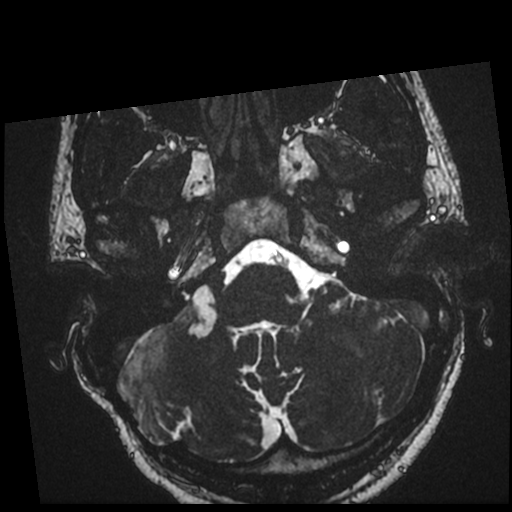
Axial MRI of the internal auditory canals at 1.5 T in a male patient, from routine clinical care. The patient's right is on the left of the image.
Slice 28 of 84, high-resolution T2-weighted (FIESTA) (0.4 mm spacing, numbered from below).
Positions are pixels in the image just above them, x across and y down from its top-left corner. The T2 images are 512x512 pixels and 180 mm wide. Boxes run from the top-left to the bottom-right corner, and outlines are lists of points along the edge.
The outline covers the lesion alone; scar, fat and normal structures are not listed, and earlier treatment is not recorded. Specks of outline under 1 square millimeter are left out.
On the patient's right side there is a vestibular schwannoma: outline (225,271), (215,273), (194,291), (192,303), (198,322), (188,326), (189,335), (196,335), (199,339), (202,339), (212,332), (218,318), (213,304), (216,303), (216,297), (225,287). Longest in-plane diameter 26 mm, perpendicular width 12 mm.
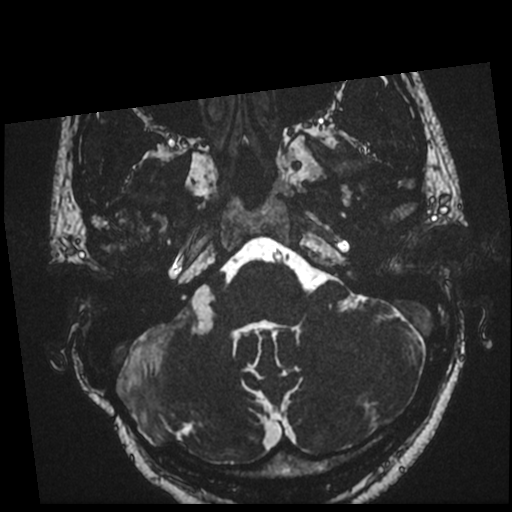
1.2 mm higher: slice 31/84.
Schwannoma, outline (223,271), (218,271), (212,275), (204,284), (198,286), (193,293), (191,304), (197,314), (197,322), (188,328), (191,335), (201,337), (210,334), (212,331), (212,318), (215,312), (210,308), (209,303), (217,301), (227,286). Longest in-plane diameter 25 mm, perpendicular width 12 mm.
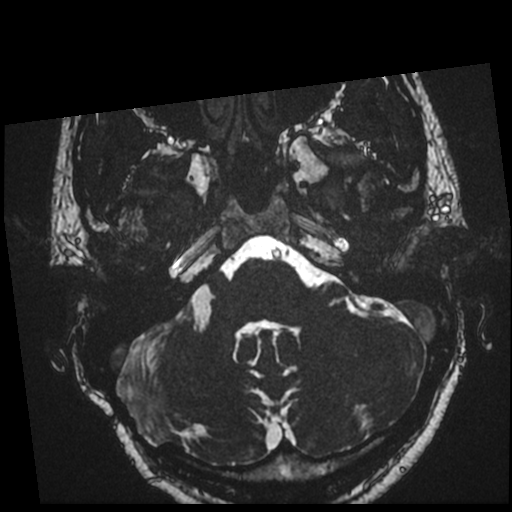
1.2 mm higher: slice 34/84.
Schwannoma, outline (222,271), (215,271), (211,273), (204,280), (203,285), (192,298), (192,305), (196,312), (196,320), (192,326), (192,330), (201,331), (207,328), (210,324), (210,317), (212,315), (211,303), (223,295), (228,288), (228,279). Longest in-plane diameter 23 mm, perpendicular width 9.9 mm.
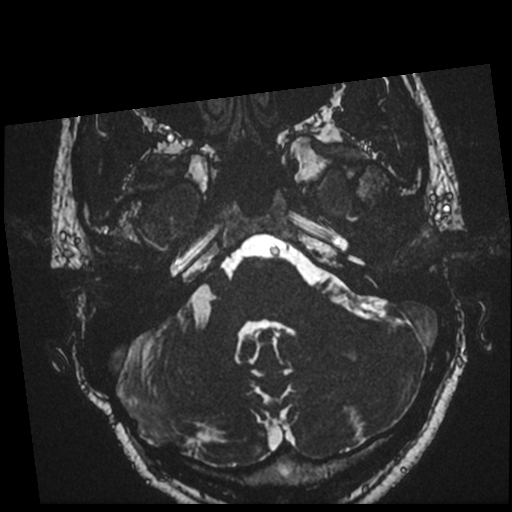
1.2 mm higher: slice 37/84.
Schwannoma, outline (223,269), (217,268), (211,271), (206,276), (205,280), (195,288), (190,297), (194,323), (198,329), (205,329), (208,318), (212,314), (212,302), (228,288), (230,280), (227,278). Longest in-plane diameter 23 mm, perpendicular width 11 mm.
The tumor is at its widest on slice 28: 26 x 12 mm. Over all slices it is 15 mm tall, with a volume of 1.5 cm³.